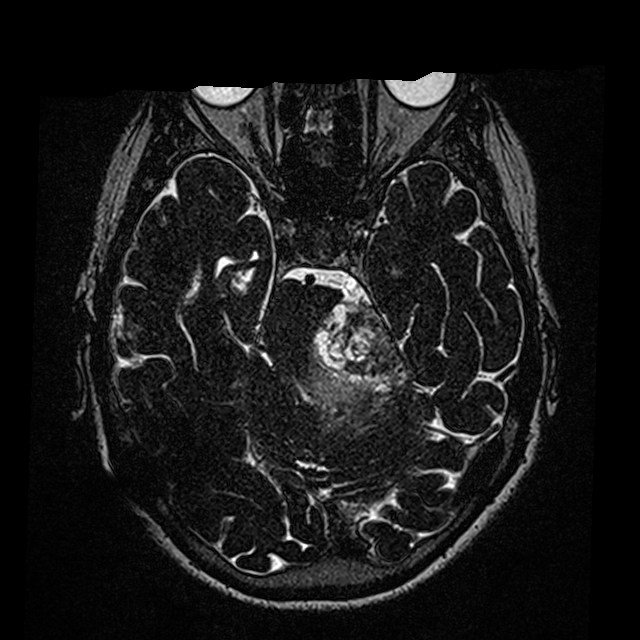
Routine MRI of the internal auditory meatuses and cerebellopontine angles, axial plane, 1.5 T, woman. The patient's left is on the viewer's right.
Heavily T2-weighted, slice 75 of 104 (counted upward, 0.6 mm apart).
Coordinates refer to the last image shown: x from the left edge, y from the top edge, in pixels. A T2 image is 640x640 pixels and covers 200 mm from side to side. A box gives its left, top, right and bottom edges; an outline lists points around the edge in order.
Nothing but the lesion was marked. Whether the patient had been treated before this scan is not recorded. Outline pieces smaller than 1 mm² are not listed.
There is a left-sided vestibular schwannoma, outline (337, 302), (321, 320), (314, 339), (313, 353), (319, 369), (375, 395), (400, 393), (409, 375), (384, 318), (365, 299), (358, 304). Longest in-plane diameter 34 mm, perpendicular width 26 mm.
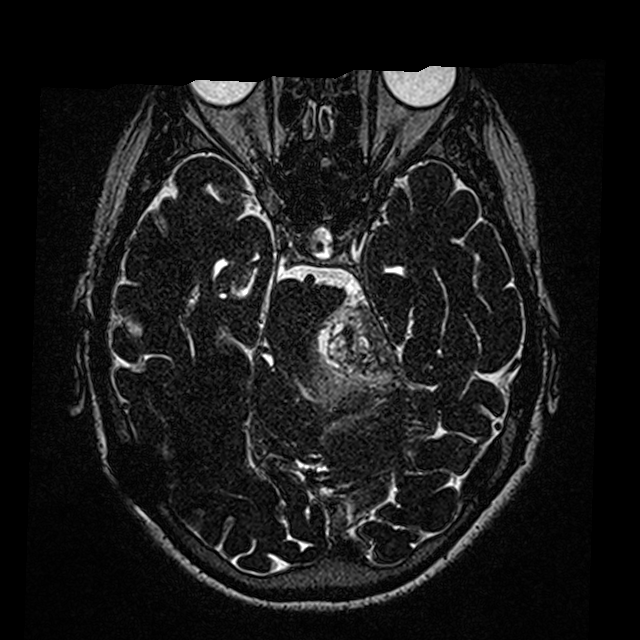
Slice 77 of 104.
Tumor: outline (340, 307), (320, 331), (318, 349), (338, 368), (355, 376), (380, 377), (385, 374), (396, 356), (377, 315), (363, 305). Longest in-plane diameter 25 mm, perpendicular width 22 mm.
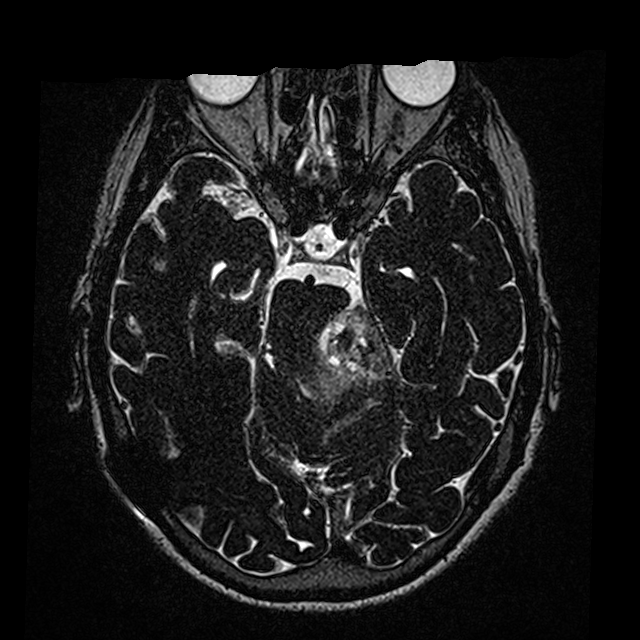
Slice 79 of 104.
Tumor: outline (332, 315), (323, 326), (318, 339), (318, 350), (326, 361), (361, 377), (388, 378), (391, 375), (391, 364), (384, 340), (370, 313), (362, 306), (354, 306). Longest in-plane diameter 26 mm, perpendicular width 21 mm.
These levels pass through the upper part of a left vestibular schwannoma that spans 44 mm from bottom to top.